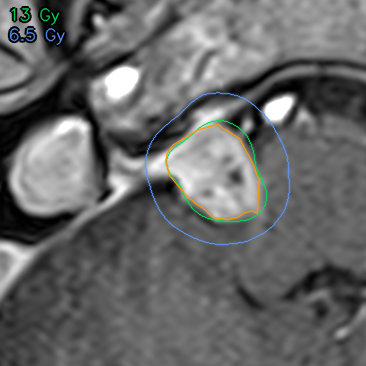
Close-up axial MR images (50 mm field) with the lines of a single-session Gamma Knife plan; 28-year-old female patient, patient's left on the viewer's right.
Lower level, post-gadolinium T1-weighted.
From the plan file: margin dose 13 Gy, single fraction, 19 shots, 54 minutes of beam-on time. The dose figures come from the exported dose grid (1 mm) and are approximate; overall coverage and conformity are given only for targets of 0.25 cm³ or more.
The orange line is the outline of the target, a right vestibular schwannoma. The green line is the prescription isodose, 13 Gy, and the blue line is half of it, 6.5 Gy. The prescription line covers about 98% of the target on this slice.
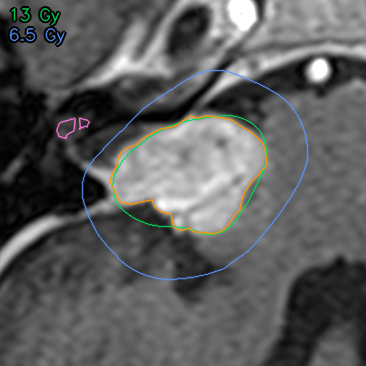
Level of the largest cross-section, post-gadolinium T1-weighted.
Pink: the right cochlea. The prescription line covers about 98% of the target on this slice. On this slice the 6.5 Gy line does not reach the cochlea.
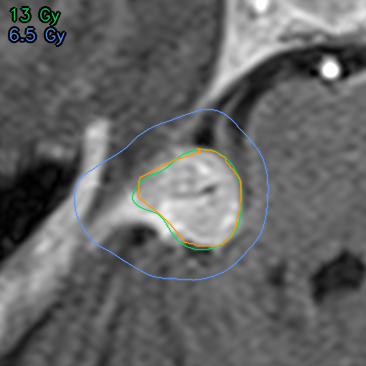
Post-gadolinium T1-weighted, upper part of the target.
The prescription line encloses essentially the whole target on this slice.
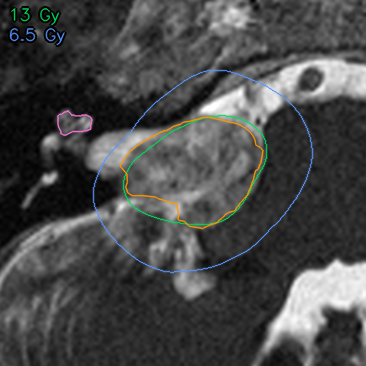
Cochlear level, heavily T2-weighted 3D CISS.
The prescription line covers about 94% of the target on this slice. On this slice the 6.5 Gy line does not reach the cochlea.
The target volume is 4.0 cm³ and the prescription isodose volume is 4.4 cm³. Coverage is about 95% and selectivity about 0.86, for a Paddick conformity index of about 0.82. The gradient index is about 2.8. The maximum dose is about 25 Gy, so the prescription falls on the 52% isodose.
Over all its slices, the cochlea receives a mean dose of about 2.4 Gy and a maximum of about 3.5 Gy.